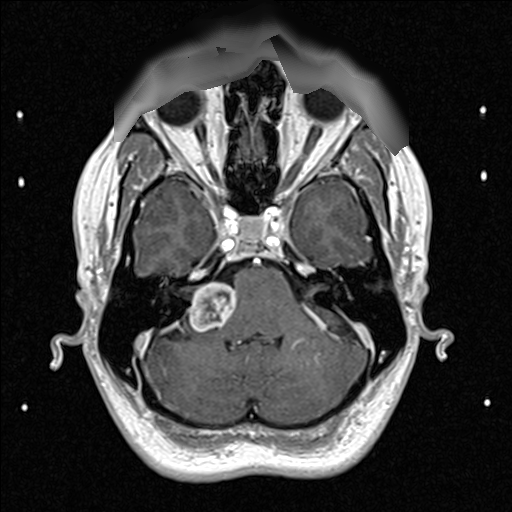
Axial MRI of the head at 1.5 T in a 52-year-old woman, acquired for Gamma Knife radiosurgery planning. The patient's right is on the left of the image.
T1-weighted with contrast image, slice 41/120 from the bottom; slice spacing 1.5 mm.
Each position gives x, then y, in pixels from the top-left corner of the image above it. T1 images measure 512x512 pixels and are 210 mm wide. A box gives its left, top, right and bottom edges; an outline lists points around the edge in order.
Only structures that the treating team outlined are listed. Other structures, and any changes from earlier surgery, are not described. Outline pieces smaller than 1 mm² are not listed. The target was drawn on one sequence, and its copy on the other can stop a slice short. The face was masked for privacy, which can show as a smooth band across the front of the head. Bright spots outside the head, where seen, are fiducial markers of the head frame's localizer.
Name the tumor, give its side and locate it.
Right acoustic neuroma (vestibular schwannoma): box {"left": 188, "top": 282, "right": 237, "bottom": 332}. Longest in-plane diameter 24 mm, perpendicular width 18 mm. It enhances unevenly, with darker areas inside.
Brainstem: box {"left": 232, "top": 268, "right": 297, "bottom": 335}.
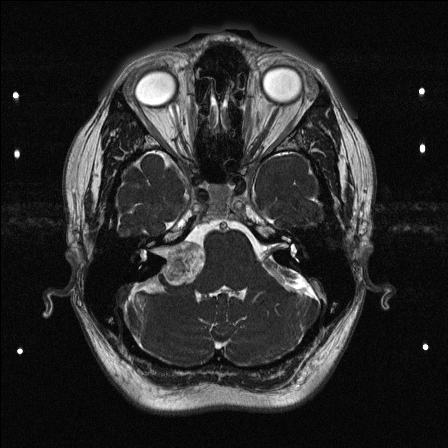
The matching CISS slice (22 of 80).
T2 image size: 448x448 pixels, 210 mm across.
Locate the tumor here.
The tumor on this image: box {"left": 164, "top": 242, "right": 206, "bottom": 286}. Longest in-plane diameter 23 mm, perpendicular width 18 mm.
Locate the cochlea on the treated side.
Cochlea on the right, box {"left": 146, "top": 241, "right": 155, "bottom": 247}.
Brainstem: box {"left": 202, "top": 229, "right": 258, "bottom": 288}.
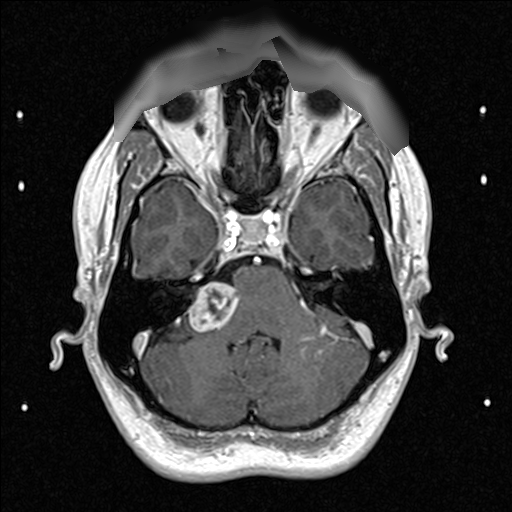
T1-weighted with contrast, one slice higher (42/120).
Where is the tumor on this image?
The tumor on this image: box {"left": 188, "top": 282, "right": 240, "bottom": 332}. Longest in-plane diameter 24 mm, perpendicular width 18 mm.
Brainstem: box {"left": 233, "top": 266, "right": 298, "bottom": 334}.
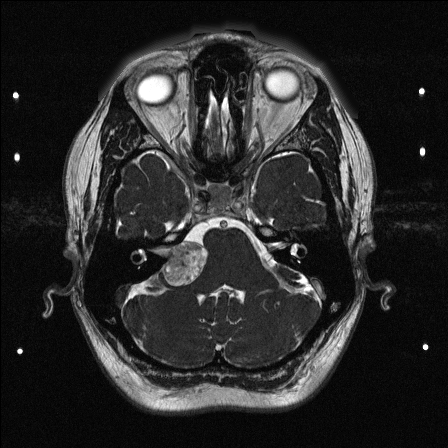
The matching CISS slice (23 of 80).
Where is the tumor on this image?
The tumor on this image: box {"left": 163, "top": 242, "right": 208, "bottom": 285}. Longest in-plane diameter 24 mm, perpendicular width 18 mm.
Brainstem: box {"left": 203, "top": 228, "right": 259, "bottom": 287}.
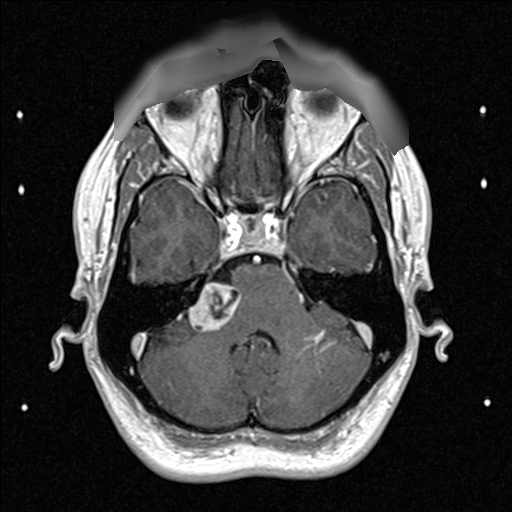
T1-weighted with contrast, one slice higher (43/120).
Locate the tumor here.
The tumor on this image: box {"left": 189, "top": 283, "right": 242, "bottom": 332}. Longest in-plane diameter 24 mm, perpendicular width 18 mm. The enhancement is patchy, and part of the lesion stays darker.
Brainstem: box {"left": 231, "top": 264, "right": 297, "bottom": 331}.
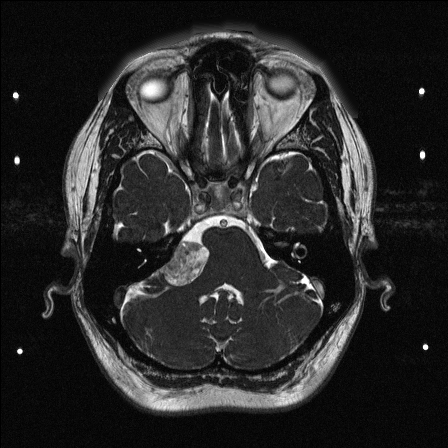
The matching CISS slice (24 of 80).
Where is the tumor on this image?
The tumor on this image: box {"left": 164, "top": 242, "right": 210, "bottom": 285}. Longest in-plane diameter 24 mm, perpendicular width 18 mm.
Brainstem: box {"left": 201, "top": 226, "right": 259, "bottom": 285}.
Right acoustic neuroma (vestibular schwannoma), 24 x 18 mm at its widest on T1, 20 mm craniocaudally; volume 3.6 cm³.
The shortest distance from the tumor to the cochlea, over all slices, is 6.9 mm.